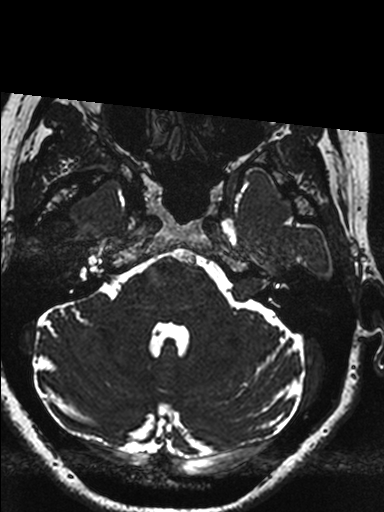
Axial MRI of the internal auditory canals at 1.5 T in a female patient, from routine clinical care. The patient's right is on the left of the image. The slices are somewhat oblique; heights and depths follow the stack.
Slice 36 of 64, high-resolution T2-weighted (CISS) (0.7 mm spacing, numbered from below).
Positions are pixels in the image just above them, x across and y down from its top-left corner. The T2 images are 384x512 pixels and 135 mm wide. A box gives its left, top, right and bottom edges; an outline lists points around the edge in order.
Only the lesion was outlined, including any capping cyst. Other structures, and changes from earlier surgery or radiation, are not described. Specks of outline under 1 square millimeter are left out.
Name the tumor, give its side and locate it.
On the patient's left side there is an acoustic neuroma (vestibular schwannoma): outline (x=267, y=283), (x=262, y=278), (x=242, y=279), (x=235, y=285), (x=233, y=295), (x=235, y=299), (x=237, y=299), (x=238, y=301), (x=246, y=302), (x=252, y=297), (x=256, y=297), (x=261, y=294), (x=266, y=289). On this slice it is 13 mm along its longest axis and 8 mm across. Its signal is lower than that of CSF on this sequence.
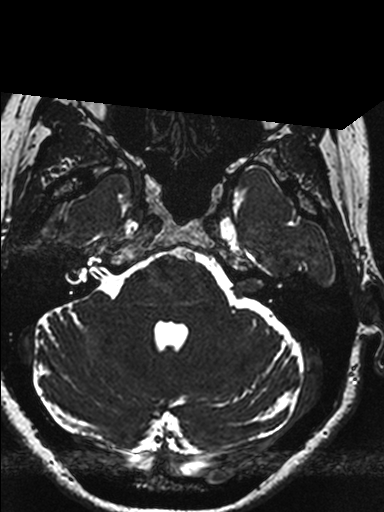
1.4 mm higher: slice 38/64.
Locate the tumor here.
Schwannoma, outline (x=263, y=281), (x=260, y=279), (x=257, y=279), (x=257, y=278), (x=249, y=278), (x=243, y=282), (x=240, y=282), (x=234, y=286), (x=234, y=295), (x=240, y=299), (x=242, y=299), (x=245, y=295), (x=258, y=295), (x=258, y=293), (x=260, y=291), (x=260, y=288), (x=263, y=285). On this slice it is 11 mm along its longest axis and 6.8 mm across. Its signal is lower than that of CSF on this sequence.
These levels pass through the upper part of the tumor, which is 7 mm tall in all.